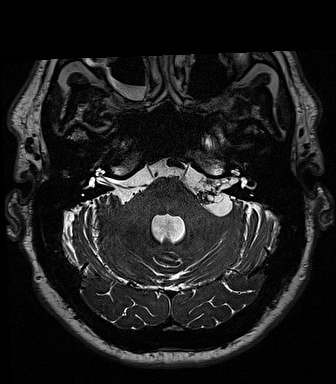
Routine MRI of the internal auditory meatuses and cerebellopontine angles, axial plane, 3 T, man. The patient's left is on the viewer's right.
High-resolution T2-weighted (SPACE) image, slice 29/60 from the bottom; slice spacing 0.5 mm.
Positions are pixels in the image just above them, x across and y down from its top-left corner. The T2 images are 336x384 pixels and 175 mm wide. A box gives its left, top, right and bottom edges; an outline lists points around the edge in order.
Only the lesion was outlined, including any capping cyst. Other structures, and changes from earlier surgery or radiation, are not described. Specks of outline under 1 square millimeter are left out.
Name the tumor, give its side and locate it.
On the patient's left side there is a vestibular schwannoma (acoustic neuroma): outline (187,172), (185,182), (189,189), (198,196), (200,204), (205,209), (217,216), (227,215), (231,211), (232,201), (223,193), (223,190), (238,182), (237,178), (208,179), (201,173), (195,171). It measures 31 x 23 mm on this slice (longest diameter and the width at right angles to it).
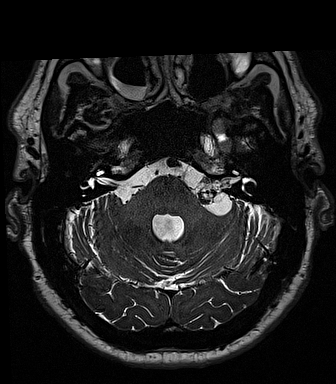
Slice 31 of 60.
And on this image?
Schwannoma, outline (184,172), (184,183), (194,193), (201,207), (218,216), (225,216), (230,212), (231,197), (228,193), (223,192), (223,189), (238,181), (240,176), (235,178), (223,177), (221,180), (214,180), (201,175), (196,170). It measures 32 x 25 mm on this slice (longest diameter and the width at right angles to it).
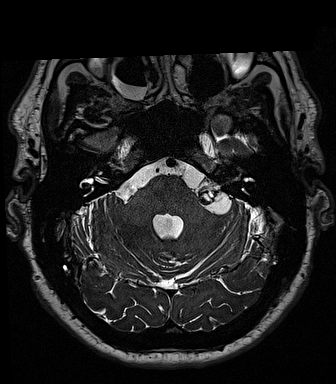
Slice 33 of 60.
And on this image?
Schwannoma, outline (186,171), (183,181), (195,193), (200,205), (205,210), (216,215), (225,215), (231,211), (232,201), (221,190), (221,187), (232,184), (235,180), (234,177), (210,180), (201,173), (196,173), (193,170). It measures 31 x 23 mm on this slice (longest diameter and the width at right angles to it).
Largest axial size 32 x 25 mm, craniocaudal extent 20 mm, volume 3.9 cm³ (from the T2 outlines on all slices).